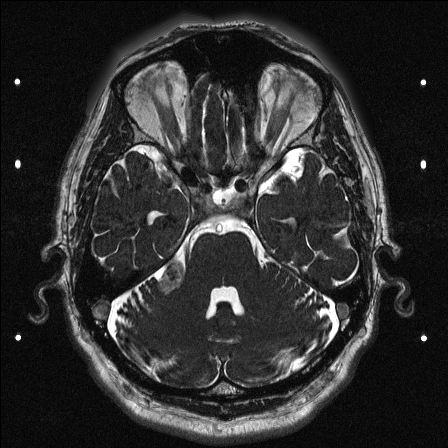
MRI through the posterior fossa, axial plane, 1.5 T. 65-year-old male patient; planning study for stereotactic radiosurgery. Anterior is up and the patient's left is on the viewer's right.
Slice 29 of 80, heavily T2-weighted 3D CISS (1.5 mm spacing, numbered from below).
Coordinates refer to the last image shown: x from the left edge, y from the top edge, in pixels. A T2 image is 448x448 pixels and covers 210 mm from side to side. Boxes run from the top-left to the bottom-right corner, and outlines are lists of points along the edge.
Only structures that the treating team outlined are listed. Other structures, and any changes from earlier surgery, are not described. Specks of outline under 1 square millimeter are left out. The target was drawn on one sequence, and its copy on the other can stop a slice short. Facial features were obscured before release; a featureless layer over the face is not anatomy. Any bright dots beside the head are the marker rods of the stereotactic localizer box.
Vestibular schwannoma on the right, outline (x=179, y=263), (x=182, y=264), (x=183, y=269), (x=185, y=278), (x=184, y=281), (x=177, y=288), (x=169, y=293), (x=164, y=293), (x=160, y=289), (x=160, y=282), (x=166, y=268), (x=173, y=261). It measures 16 x 10 mm on this slice (longest diameter and the width at right angles to it). It is darker than the cerebrospinal fluid.
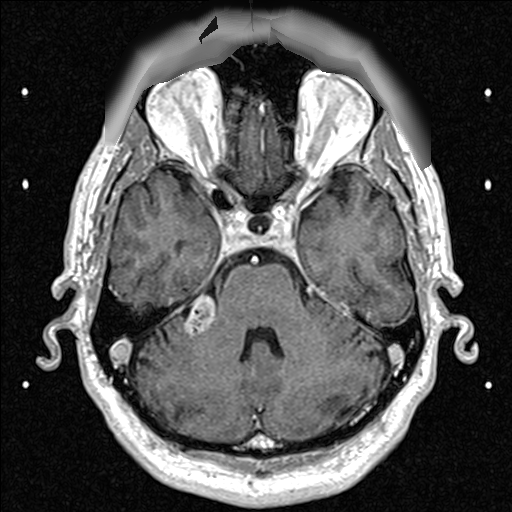
Contrast-enhanced T1-weighted 3D gradient-echo image at about the same level (slice 39 of 120).
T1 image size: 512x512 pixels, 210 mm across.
Schwannoma, outline (x=192, y=336), (x=185, y=332), (x=184, y=329), (x=185, y=322), (x=190, y=315), (x=193, y=303), (x=198, y=298), (x=203, y=295), (x=210, y=297), (x=215, y=304), (x=216, y=320), (x=208, y=328), (x=197, y=335). It measures 18 x 12 mm on this slice (longest diameter and the width at right angles to it). Enhancement is heterogeneous, with some poorly enhancing parts.
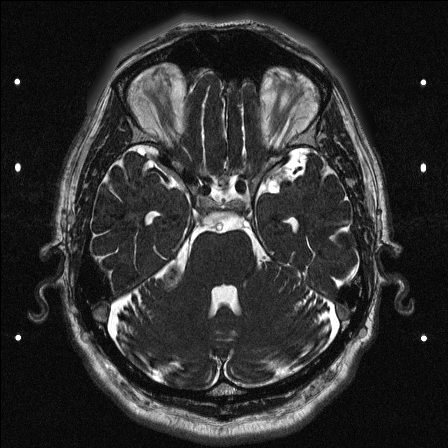
Slice 30 of 80, heavily T2-weighted 3D CISS.
Schwannoma, outline (x=178, y=265), (x=181, y=267), (x=182, y=272), (x=183, y=278), (x=180, y=283), (x=177, y=285), (x=172, y=288), (x=170, y=288), (x=166, y=285), (x=166, y=275), (x=172, y=266). It measures 11 x 7.6 mm on this slice (longest diameter and the width at right angles to it). Its signal is lower than that of CSF on this sequence.
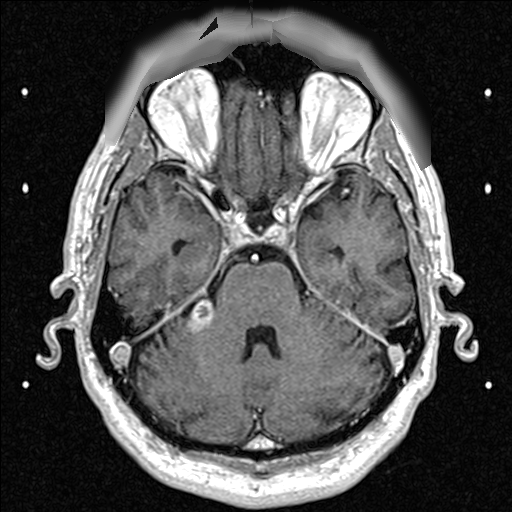
Contrast-enhanced T1-weighted 3D gradient-echo image at about the same level (slice 40 of 120).
Schwannoma, outline (x=196, y=332), (x=192, y=330), (x=190, y=327), (x=190, y=317), (x=192, y=312), (x=196, y=304), (x=202, y=300), (x=209, y=301), (x=212, y=303), (x=215, y=315), (x=212, y=322), (x=206, y=328), (x=199, y=333). It measures 14 x 9.4 mm on this slice (longest diameter and the width at right angles to it). It enhances unevenly, with darker areas inside.
These levels pass through the upper part of a right vestibular schwannoma that spans 18 mm from bottom to top.